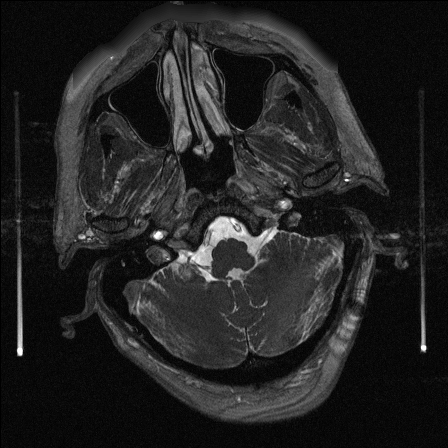
Stereotactic planning MRI (1.5 T), axial, 66-year-old female patient. Standard radiological display.
Thin-slice T2-weighted CISS image, slice 13/80 from the bottom; slice spacing 1.5 mm.
Findings:
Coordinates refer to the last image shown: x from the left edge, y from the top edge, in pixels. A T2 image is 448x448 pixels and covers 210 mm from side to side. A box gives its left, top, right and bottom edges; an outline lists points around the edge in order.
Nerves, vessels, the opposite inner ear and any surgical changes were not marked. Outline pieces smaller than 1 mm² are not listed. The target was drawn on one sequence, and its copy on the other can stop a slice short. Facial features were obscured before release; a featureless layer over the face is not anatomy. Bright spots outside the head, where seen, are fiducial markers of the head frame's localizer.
Acoustic neuroma (vestibular schwannoma) on the right, box {"left": 178, "top": 263, "right": 193, "bottom": 278}. It measures 8.3 x 6.2 mm on this slice (longest diameter and the width at right angles to it). It is darker than the cerebrospinal fluid.
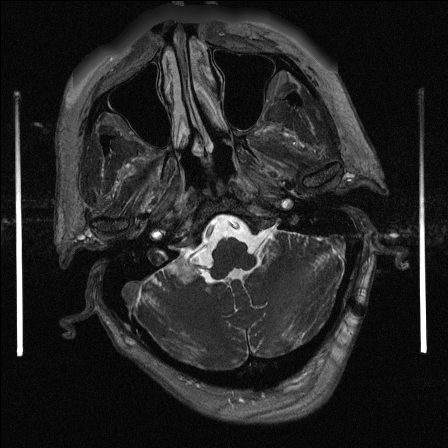
Next slice up, thin-slice T2-weighted CISS (14 of 80).
The tumor on this image: box {"left": 175, "top": 257, "right": 196, "bottom": 282}. It measures 12 x 10 mm on this slice (longest diameter and the width at right angles to it).
IMPRESSION:
These levels pass through the lower part of a right acoustic neuroma (vestibular schwannoma) that spans 21 mm from bottom to top.